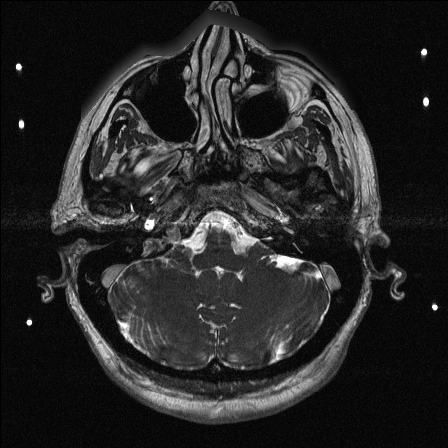
Axial MRI of the head at 1.5 T in a 51-year-old female patient, acquired for Gamma Knife radiosurgery planning. The patient's right is on the left of the image.
CISS, slice 19 of 80 (counted upward, 1.5 mm apart).
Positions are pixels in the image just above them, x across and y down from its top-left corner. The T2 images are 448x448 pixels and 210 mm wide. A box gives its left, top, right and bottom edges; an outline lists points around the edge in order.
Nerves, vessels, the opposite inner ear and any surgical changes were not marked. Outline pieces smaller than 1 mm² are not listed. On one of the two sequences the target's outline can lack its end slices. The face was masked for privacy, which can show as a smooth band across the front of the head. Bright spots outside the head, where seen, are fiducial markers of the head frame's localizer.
The tumor's outline lies higher up; there is none on this slice.
The left cochlea: box x1=283, y1=226, x2=294, y2=234.
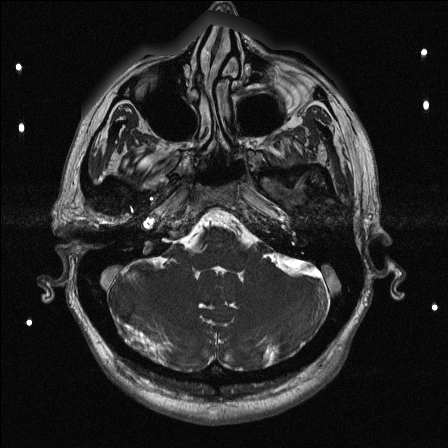
Slice 20 of 80, CISS.
The left cochlea: 2 parts, box x1=281, y1=224, x2=287, y2=231; box x1=286, y1=223, x2=290, y2=228.
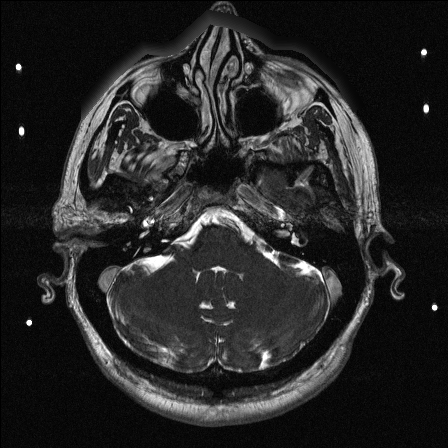
Slice 21 of 80, CISS.
The left cochlea: 2 parts, box x1=286, y1=222, x2=293, y2=231; box x1=280, y1=223, x2=285, y2=227.
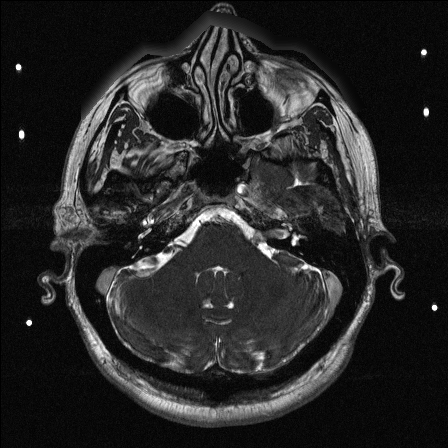
Slice 22 of 80, CISS.
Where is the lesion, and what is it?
Left vestibular schwannoma: box x1=252, y1=231, x2=274, y2=243. Longest in-plane diameter 10 mm, perpendicular width 5.7 mm. It is darker than the cerebrospinal fluid.
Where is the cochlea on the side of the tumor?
The left cochlea: box x1=281, y1=222, x2=293, y2=231.
These levels pass through the lower part of the tumor, which is 9 mm tall in all.
At their closest over all slices, the outlines of the tumor and the cochlea are 2.7 mm apart.